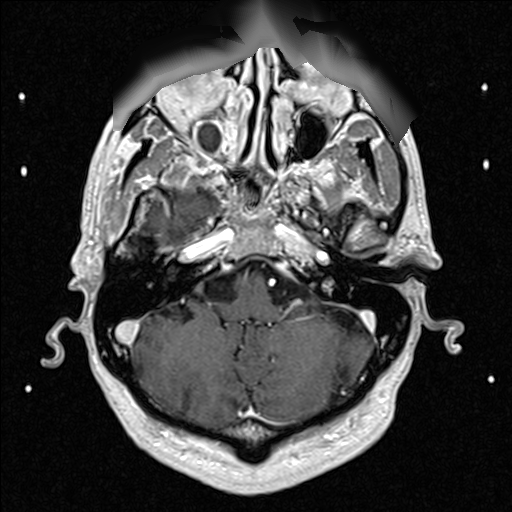
58-year-old male patient. Axial 1.5 T MRI through the skull base and posterior fossa, done to plan Gamma Knife treatment; right side of the patient on the left.
Slice 32 of 120, contrast-enhanced T1-weighted (1.5 mm spacing, numbered from below).
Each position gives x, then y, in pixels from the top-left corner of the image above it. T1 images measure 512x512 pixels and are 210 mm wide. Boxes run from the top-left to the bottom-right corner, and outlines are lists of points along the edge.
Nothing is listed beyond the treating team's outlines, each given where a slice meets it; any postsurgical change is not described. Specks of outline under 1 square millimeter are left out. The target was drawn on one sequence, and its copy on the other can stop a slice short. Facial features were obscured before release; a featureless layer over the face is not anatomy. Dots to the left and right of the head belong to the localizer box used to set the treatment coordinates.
Vestibular schwannoma on the right, box {"left": 195, "top": 282, "right": 203, "bottom": 292}. It measures 4.3 x 3.7 mm on this slice (longest diameter and the width at right angles to it). This is the lowest slice with a tumor outline.
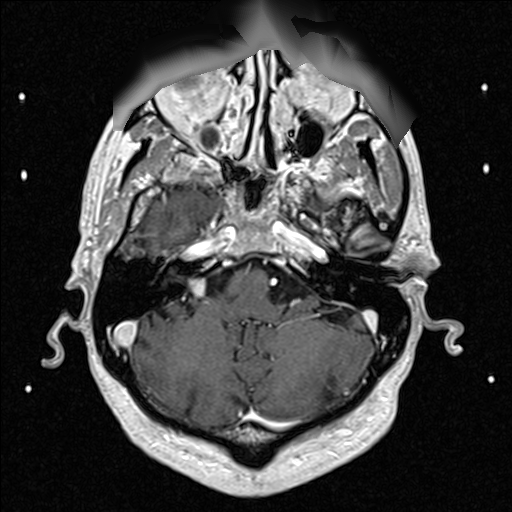
Next slice up, contrast-enhanced T1-weighted (33 of 120).
Tumor: outline [195,297], [190,286], [190,279], [205,279], [204,296], [202,297]. It measures 9.2 x 7.6 mm on this slice (longest diameter and the width at right angles to it). It enhances strongly and fairly evenly.
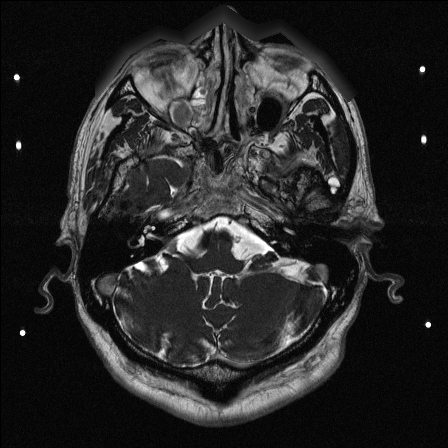
Heavily T2-weighted 3D CISS image at about the same level (slice 26 of 80).
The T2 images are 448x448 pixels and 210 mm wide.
Tumor: outline [177,238], [176,251], [175,252], [170,251], [165,243], [166,238]. It measures 7.9 x 6.5 mm on this slice (longest diameter and the width at right angles to it). Compared with the bright fluid it appears gray.
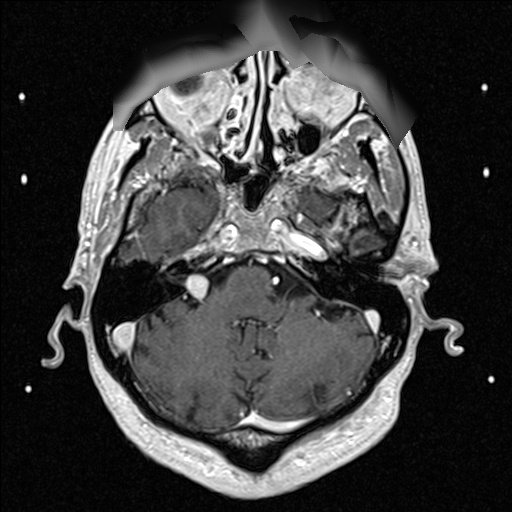
Next slice up, contrast-enhanced T1-weighted (34 of 120).
Tumor: outline [202,299], [198,299], [194,297], [188,291], [185,285], [188,276], [190,275], [202,276], [209,281], [206,294]. It measures 11 x 9.5 mm on this slice (longest diameter and the width at right angles to it). The lesion enhances fairly homogeneously.
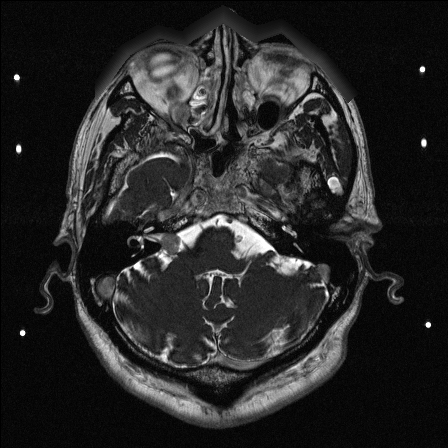
Heavily T2-weighted 3D CISS image at about the same level (slice 27 of 80).
Tumor: outline [166,234], [175,234], [180,238], [178,250], [175,254], [170,254], [168,253], [161,242], [163,235]. It measures 10 x 8.8 mm on this slice (longest diameter and the width at right angles to it).
These levels pass through the lower part of the tumor, which is 9 mm tall in all.